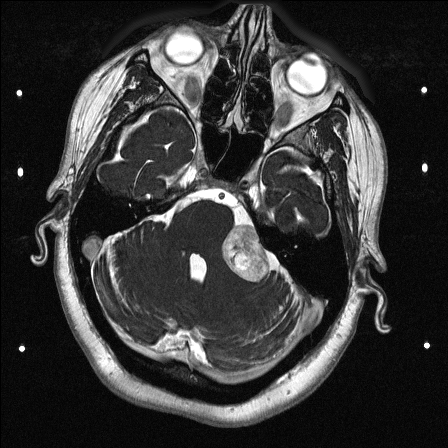
Stereotactic planning MRI (1.5 T), axial, 56-year-old female patient. Standard radiological display.
Slice 43 of 80, thin-slice T2-weighted CISS (1.5 mm spacing, numbered from below).
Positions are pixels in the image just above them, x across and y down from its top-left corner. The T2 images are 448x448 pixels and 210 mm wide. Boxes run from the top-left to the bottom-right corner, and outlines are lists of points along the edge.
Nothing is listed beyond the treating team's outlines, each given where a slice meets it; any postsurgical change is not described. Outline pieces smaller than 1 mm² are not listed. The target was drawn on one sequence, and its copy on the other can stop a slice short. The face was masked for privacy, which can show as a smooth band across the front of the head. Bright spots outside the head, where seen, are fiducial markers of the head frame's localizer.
Left vestibular schwannoma: outline (260,280), (243,279), (230,269), (222,254), (223,242), (230,232), (237,226), (255,227), (266,252), (269,263), (268,271). Longest in-plane diameter 27 mm, perpendicular width 19 mm.
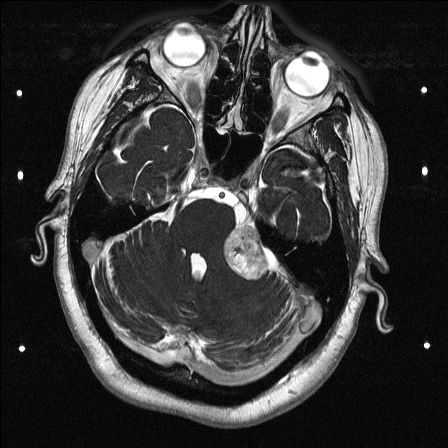
Thin-slice T2-weighted CISS, one slice higher (44/80).
The tumor on this image: outline (260,278), (245,279), (232,270), (227,263), (224,253), (225,242), (234,229), (247,226), (258,232), (267,263), (266,272). Longest in-plane diameter 26 mm, perpendicular width 20 mm.
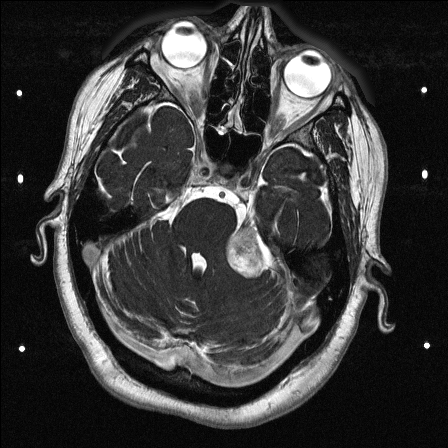
Thin-slice T2-weighted CISS, one slice higher (45/80).
The tumor on this image: outline (260,275), (251,278), (244,277), (234,270), (228,261), (227,256), (230,240), (234,233), (244,228), (253,230), (258,236), (264,260), (263,272). Longest in-plane diameter 23 mm, perpendicular width 17 mm.
These levels pass through the upper part of a left vestibular schwannoma that spans 24 mm from bottom to top.